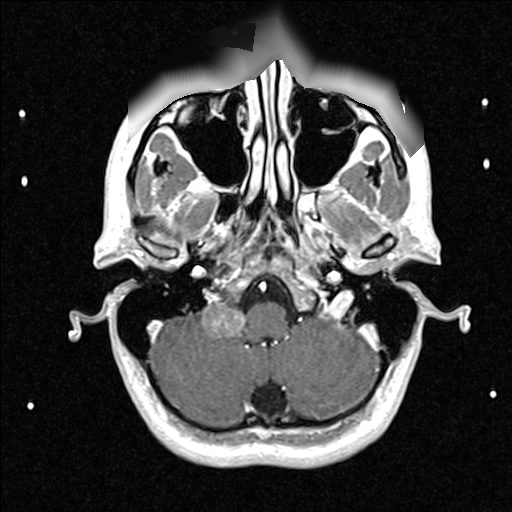
Stereotactic planning MRI (1.5 T), axial, 37-year-old female patient. Standard radiological display.
Slice 33 of 120, T1-weighted with contrast (1.5 mm spacing, numbered from below).
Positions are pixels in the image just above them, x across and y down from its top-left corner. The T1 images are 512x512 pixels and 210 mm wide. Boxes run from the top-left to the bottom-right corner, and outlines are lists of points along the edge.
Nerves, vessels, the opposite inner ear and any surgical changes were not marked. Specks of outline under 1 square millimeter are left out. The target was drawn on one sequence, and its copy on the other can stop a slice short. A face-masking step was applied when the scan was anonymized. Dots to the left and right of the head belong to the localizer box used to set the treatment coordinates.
Acoustic neuroma (vestibular schwannoma) on the right, box {"left": 201, "top": 304, "right": 244, "bottom": 338}. On this slice it is 18 mm along its longest axis and 14 mm across. The lesion enhances fairly homogeneously.
This level passes through the lower part of the tumor, which is 24 mm tall in all.